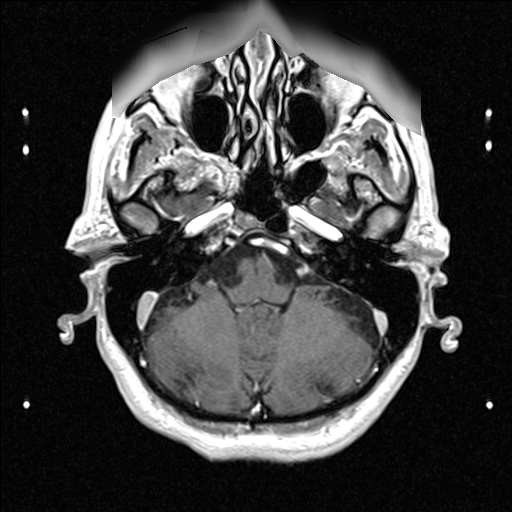
64-year-old woman. Axial 1.5 T MRI through the skull base and posterior fossa, done to plan Gamma Knife treatment; right side of the patient on the left.
T1-weighted with contrast, slice 28 of 120 (counted upward, 1.5 mm apart).
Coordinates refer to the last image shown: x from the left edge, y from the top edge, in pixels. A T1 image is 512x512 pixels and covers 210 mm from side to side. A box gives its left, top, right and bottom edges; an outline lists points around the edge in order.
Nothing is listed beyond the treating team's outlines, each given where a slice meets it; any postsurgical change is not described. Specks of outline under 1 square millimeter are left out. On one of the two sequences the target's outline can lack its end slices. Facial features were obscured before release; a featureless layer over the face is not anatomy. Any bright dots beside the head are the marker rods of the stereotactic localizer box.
Vestibular schwannoma on the left, box x1=296, y1=266, x2=310, y2=276. On this slice it is 5.8 mm along its longest axis and 3.8 mm across. It is bright after contrast. This is the lowest slice with a tumor outline.
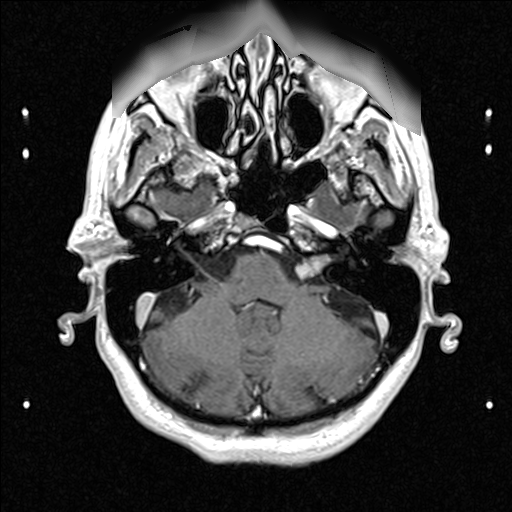
T1-weighted with contrast, one slice higher (29/120).
Schwannoma, outline (x=295, y=271), (x=296, y=267), (x=297, y=265), (x=308, y=262), (x=313, y=257), (x=328, y=256), (x=331, y=259), (x=330, y=261), (x=325, y=265), (x=320, y=272), (x=315, y=274), (x=313, y=277), (x=309, y=276), (x=303, y=280), (x=301, y=279). On this slice it is 15 mm along its longest axis and 7.6 mm across. It enhances and is brighter than brain.
These levels pass through the lower part of the tumor, which is 10 mm tall in all.